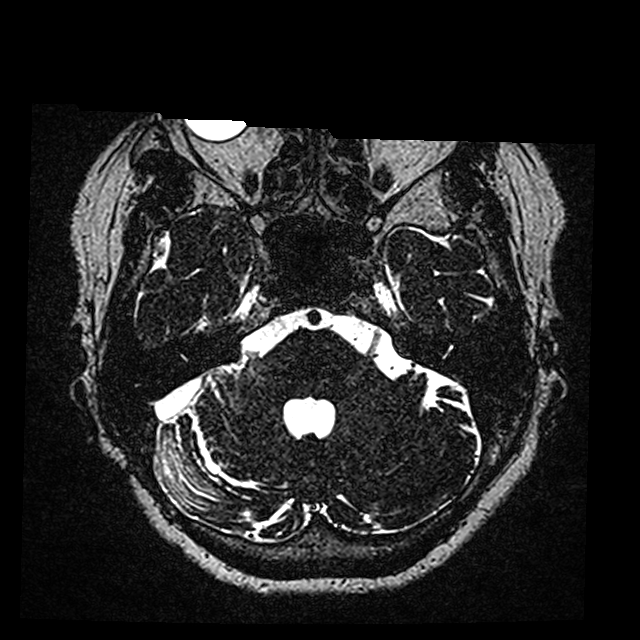
Axial MRI of the internal auditory canals at 1.5 T in a female patient, from routine clinical care. The patient's right is on the left of the image.
Slice 50 of 72, high-resolution T2-weighted (SPACE) (0.6 mm spacing, numbered from below).
Findings:
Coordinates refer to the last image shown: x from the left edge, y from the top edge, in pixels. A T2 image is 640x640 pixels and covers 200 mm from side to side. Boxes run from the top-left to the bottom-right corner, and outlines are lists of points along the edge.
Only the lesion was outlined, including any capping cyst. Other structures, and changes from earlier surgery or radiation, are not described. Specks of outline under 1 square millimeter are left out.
Vestibular schwannoma on the right, box (x1=228 y1=347 x2=240 y2=362). Longest in-plane diameter 5.9 mm, perpendicular width 3.4 mm.
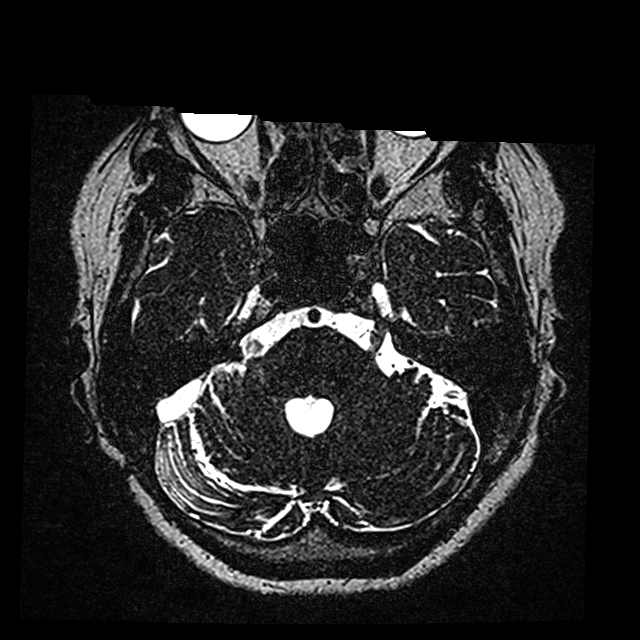
1.2 mm higher: slice 52/72.
The tumor on this image: box (x1=226 y1=347 x2=243 y2=362). Longest in-plane diameter 6.4 mm, perpendicular width 4.2 mm.
Summary:
These levels pass through the upper part of the tumor, which is 10 mm tall in all.